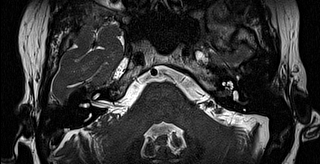
Axial 3 T MRI through the temporal bones and posterior fossa of a woman; standard radiological display.
Heavily T2-weighted image, slice 47/80 from the bottom; slice spacing 0.5 mm.
Findings:
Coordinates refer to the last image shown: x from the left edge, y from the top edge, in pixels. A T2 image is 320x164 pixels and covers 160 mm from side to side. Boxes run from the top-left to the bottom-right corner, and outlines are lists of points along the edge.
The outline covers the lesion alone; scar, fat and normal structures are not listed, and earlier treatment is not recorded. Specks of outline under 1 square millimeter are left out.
Vestibular schwannoma (acoustic neuroma) on the left, box left=217, top=89, right=229, bottom=96. On this slice it is 6.6 mm along its longest axis and 3.9 mm across.
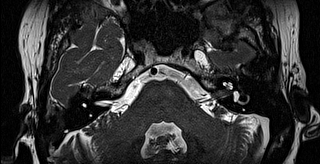
1 mm higher: slice 49/80.
Tumor: outline [231, 91], [229, 91], [228, 89], [221, 89], [221, 90], [211, 94], [211, 97], [219, 98], [224, 95], [230, 94]. On this slice it is 10 mm along its longest axis and 4 mm across.
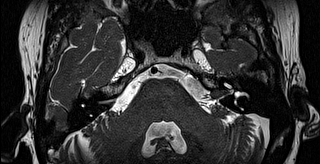
1 mm higher: slice 51/80.
Tumor: box left=211, top=90, right=229, bottom=98. On this slice it is 9.3 mm along its longest axis and 4.2 mm across.
Impression:
Largest axial size 10 x 4 mm, craniocaudal extent 5.5 mm, volume 0.09 cm³ (from the T2 outlines on all slices).